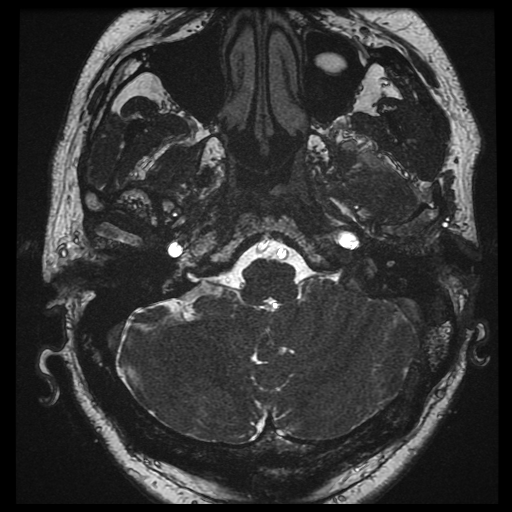
Routine MRI of the internal auditory meatuses and cerebellopontine angles, axial plane, 1.5 T, male patient. The patient's left is on the viewer's right.
Slice 16 of 64, heavily T2-weighted 3D FIESTA (0.5 mm spacing, numbered from below).
FINDINGS:
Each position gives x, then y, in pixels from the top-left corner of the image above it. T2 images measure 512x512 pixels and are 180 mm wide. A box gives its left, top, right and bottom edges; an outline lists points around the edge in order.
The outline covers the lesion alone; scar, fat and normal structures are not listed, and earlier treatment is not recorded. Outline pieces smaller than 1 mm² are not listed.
On the patient's right side there is a vestibular schwannoma: box {"left": 200, "top": 283, "right": 223, "bottom": 297}. It measures 8.5 x 4.2 mm on this slice (longest diameter and the width at right angles to it). This slice clips the lower edge of the tumor.
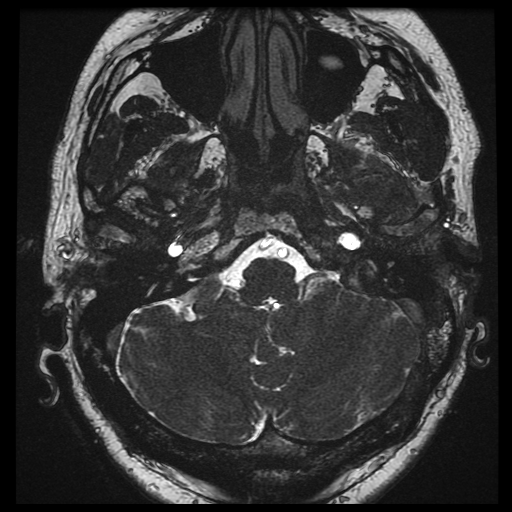
1 mm higher: slice 18/64.
Tumor: outline [216,274], [210,274], [200,281], [199,283], [200,290], [197,294], [197,297], [200,299], [200,301], [212,303], [217,300], [220,291], [220,278]. It measures 11 x 8.7 mm on this slice (longest diameter and the width at right angles to it). It is darker than the cerebrospinal fluid.
IMPRESSION:
These levels pass through the lower part of a right vestibular schwannoma that spans 20 mm from bottom to top.